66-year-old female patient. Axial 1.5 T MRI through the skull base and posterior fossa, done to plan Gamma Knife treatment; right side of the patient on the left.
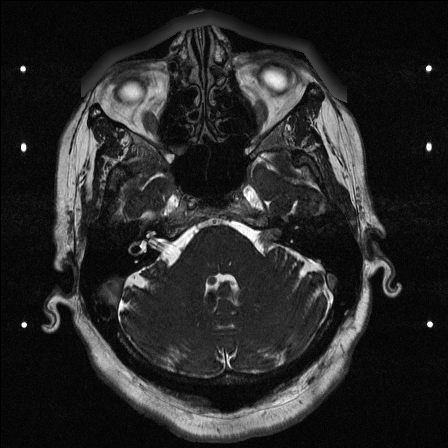
High-resolution T2-weighted (CISS), slice 25 of 80 (counted upward, 1.5 mm apart).
FINDINGS:
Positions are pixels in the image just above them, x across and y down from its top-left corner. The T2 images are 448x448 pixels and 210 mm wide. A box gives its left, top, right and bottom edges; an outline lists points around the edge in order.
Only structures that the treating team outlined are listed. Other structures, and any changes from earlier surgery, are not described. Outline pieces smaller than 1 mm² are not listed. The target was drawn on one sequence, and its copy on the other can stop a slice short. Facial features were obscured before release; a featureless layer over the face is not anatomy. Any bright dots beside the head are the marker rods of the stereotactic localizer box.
On the patient's left side there is a vestibular schwannoma: box left=261, top=228, right=282, bottom=246. It measures 11 x 7.5 mm on this slice (longest diameter and the width at right angles to it). It is darker than the cerebrospinal fluid.
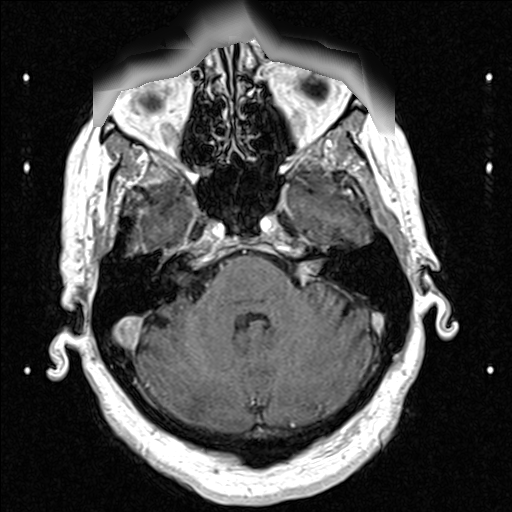
The matching T1-weighted with contrast slice (45 of 120).
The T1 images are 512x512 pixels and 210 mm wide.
Schwannoma, box left=298, top=260, right=321, bottom=280. It measures 11 x 7.5 mm on this slice (longest diameter and the width at right angles to it). The enhancement is patchy, and part of the lesion stays darker.
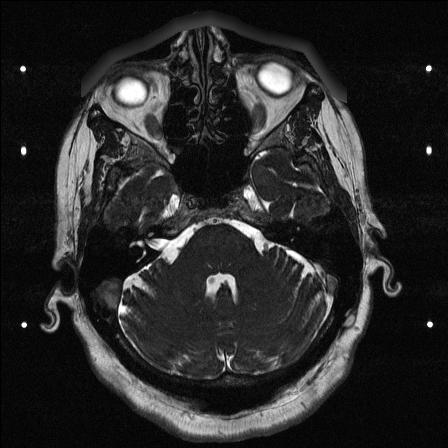
High-resolution T2-weighted (CISS), one slice higher (26/80).
Schwannoma, box left=264, top=232, right=271, bottom=238. It measures 3.7 x 2.8 mm on this slice (longest diameter and the width at right angles to it).
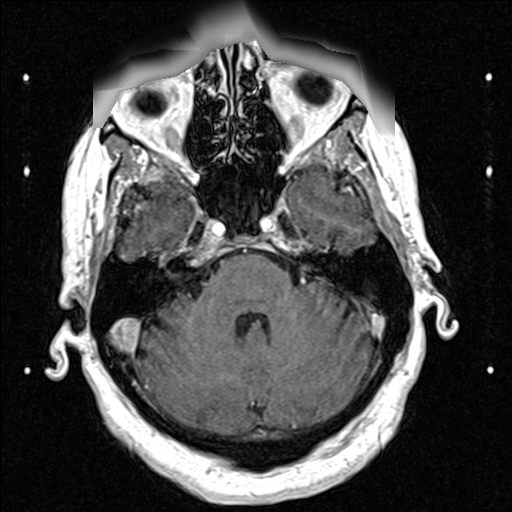
The matching T1-weighted with contrast slice (46 of 120).
Schwannoma, box left=302, top=265, right=309, bottom=271. It measures 3.1 x 2.5 mm on this slice (longest diameter and the width at right angles to it). The tumor's outline ends on this slice.
Impression:
These levels pass through the upper part of a left vestibular schwannoma that spans 9 mm from bottom to top.